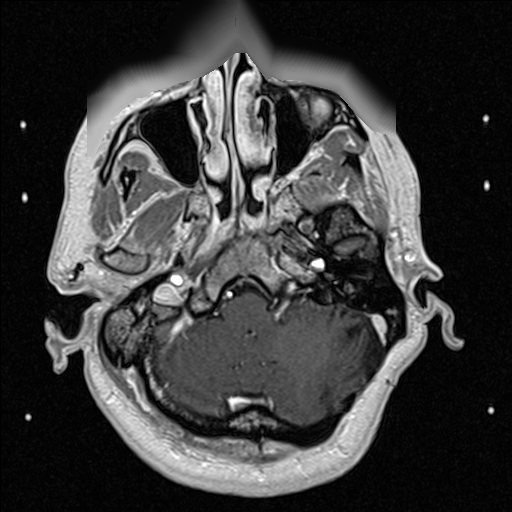
Stereotactic planning MRI (1.5 T), axial, 62-year-old woman. Standard radiological display.
Slice 34 of 120, contrast-enhanced T1-weighted 3D gradient-echo (1.5 mm spacing, numbered from below).
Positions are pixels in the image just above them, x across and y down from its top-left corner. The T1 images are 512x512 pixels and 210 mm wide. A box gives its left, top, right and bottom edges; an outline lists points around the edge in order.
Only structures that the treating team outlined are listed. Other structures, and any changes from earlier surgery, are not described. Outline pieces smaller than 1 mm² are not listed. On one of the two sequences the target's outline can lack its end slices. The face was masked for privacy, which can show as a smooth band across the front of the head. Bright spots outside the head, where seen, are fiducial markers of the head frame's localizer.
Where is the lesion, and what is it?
There is a left-sided vestibular schwannoma (acoustic neuroma), box {"x1": 323, "y1": 293, "x2": 330, "y2": 302}. Longest in-plane diameter 3.9 mm, perpendicular width 2.7 mm. This slice clips the lower edge of the tumor.
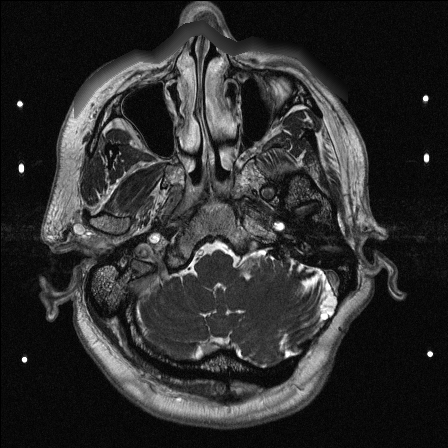
Nearly the same level, thin-slice T2-weighted CISS, slice 19/80.
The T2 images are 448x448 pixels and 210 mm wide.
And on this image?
Tumor: box {"x1": 282, "y1": 250, "x2": 289, "y2": 259}. Longest in-plane diameter 4.6 mm, perpendicular width 3.3 mm.
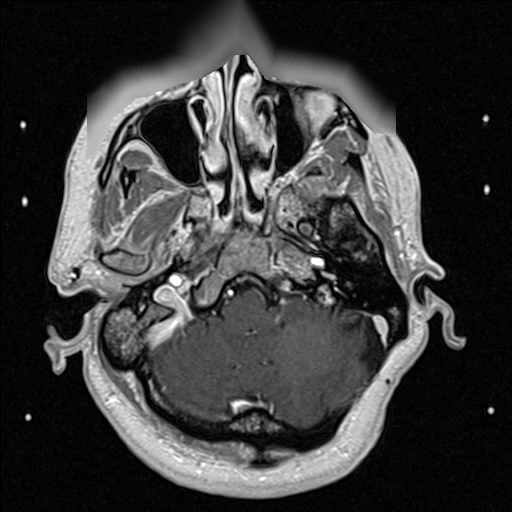
Contrast-enhanced T1-weighted 3D gradient-echo, one slice higher (35/120).
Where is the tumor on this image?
Tumor: box {"x1": 317, "y1": 284, "x2": 334, "y2": 305}. Longest in-plane diameter 8.8 mm, perpendicular width 5.8 mm. It is largely non-enhancing inside, a cystic-looking pattern.
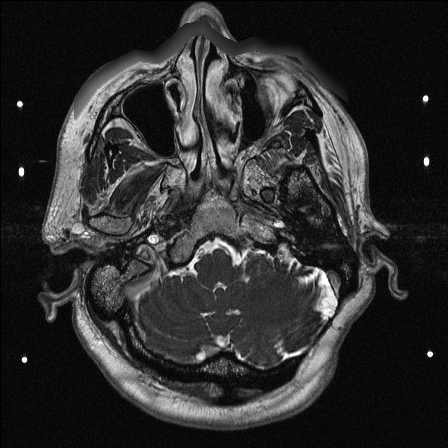
Nearly the same level, thin-slice T2-weighted CISS, slice 20/80.
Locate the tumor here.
Tumor: box {"x1": 277, "y1": 243, "x2": 292, "y2": 262}. Longest in-plane diameter 9.2 mm, perpendicular width 6.4 mm.
These levels pass through the lower part of a left vestibular schwannoma (acoustic neuroma) that spans 12 mm from bottom to top.